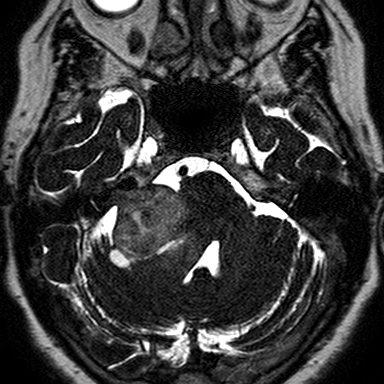
Routine clinical MRI of the inner ear region (axial, 1.5 T), woman; right side of the patient on the left.
Heavily T2-weighted image, slice 53/90 from the bottom; slice spacing 0.6 mm.
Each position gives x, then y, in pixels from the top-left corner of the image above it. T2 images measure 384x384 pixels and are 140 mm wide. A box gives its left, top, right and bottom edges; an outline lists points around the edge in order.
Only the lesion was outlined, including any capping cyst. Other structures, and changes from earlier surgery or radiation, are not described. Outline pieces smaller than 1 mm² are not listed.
Vestibular schwannoma on the right, box left=104, top=184, right=187, bottom=268. It measures 36 x 28 mm on this slice (longest diameter and the width at right angles to it).
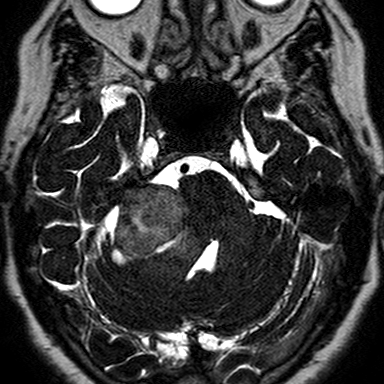
Slice 55 of 90.
Schwannoma, box left=106, top=184, right=190, bottom=267. It measures 35 x 27 mm on this slice (longest diameter and the width at right angles to it).
These levels pass through the upper part of a right vestibular schwannoma that spans 32 mm from bottom to top.